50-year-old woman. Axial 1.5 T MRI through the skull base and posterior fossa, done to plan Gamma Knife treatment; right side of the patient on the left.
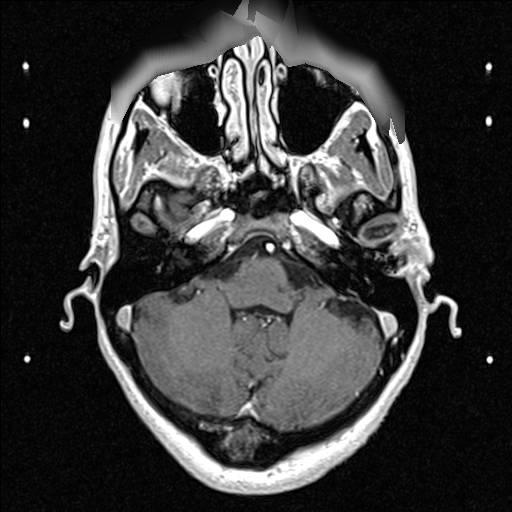
Post-gadolinium T1-weighted, slice 33 of 120 (counted upward, 1.5 mm apart).
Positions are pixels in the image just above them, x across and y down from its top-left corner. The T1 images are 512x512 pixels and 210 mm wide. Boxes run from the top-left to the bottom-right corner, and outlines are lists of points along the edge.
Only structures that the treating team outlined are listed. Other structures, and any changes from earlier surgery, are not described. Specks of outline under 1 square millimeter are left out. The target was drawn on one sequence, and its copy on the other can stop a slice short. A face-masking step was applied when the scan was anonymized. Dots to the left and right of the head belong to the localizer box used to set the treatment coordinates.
Left cochlea: 2 parts, box left=338, top=254, right=349, bottom=262; box left=346, top=260, right=356, bottom=268.
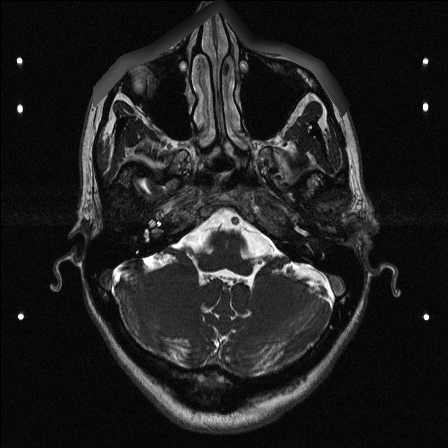
Nearly the same level, thin-slice T2-weighted CISS, slice 29/80.
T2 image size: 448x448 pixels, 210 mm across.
Left cochlea: box left=294, top=226, right=308, bottom=236.
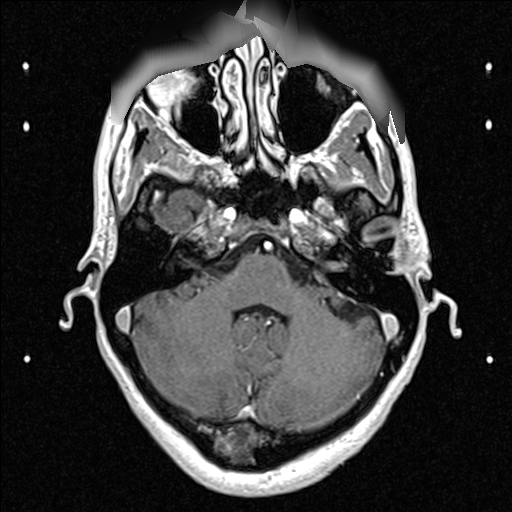
Next slice up, post-gadolinium T1-weighted (34 of 120).
Vestibular schwannoma on the left, box left=327, top=262, right=344, bottom=270. Longest in-plane diameter 7.4 mm, perpendicular width 4 mm. This is the lowest slice with a tumor outline.
Left cochlea: 2 parts, box left=343, top=252, right=351, bottom=261; box left=338, top=253, right=343, bottom=259.
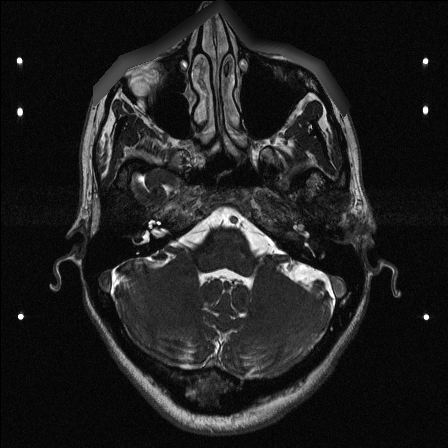
Nearly the same level, thin-slice T2-weighted CISS, slice 30/80.
Left cochlea: 2 parts, box left=293, top=224, right=304, bottom=231; box left=301, top=231, right=309, bottom=238.
These levels pass through the lower part of the tumor, which is 7.5 mm tall in all.
The shortest distance from the tumor to the cochlea, over all slices, is 1.3 mm.